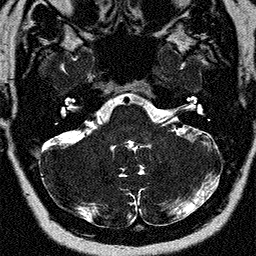
Axial MRI of the internal auditory canals at 1 T in a woman, from routine clinical care. The patient's right is on the left of the image.
Thin-slice T2-weighted image, slice 12/30 from the bottom; slice spacing 0.7 mm.
Findings:
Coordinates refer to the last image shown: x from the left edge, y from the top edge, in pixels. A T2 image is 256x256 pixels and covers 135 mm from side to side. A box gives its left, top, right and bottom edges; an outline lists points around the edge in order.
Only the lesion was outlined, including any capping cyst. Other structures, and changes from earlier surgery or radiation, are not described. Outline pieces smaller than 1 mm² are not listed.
Acoustic neuroma (vestibular schwannoma) on the right, outline (78,110), (78,113), (81,114), (86,120), (95,120), (95,118), (96,118), (95,114), (93,114), (85,109), (79,109). Longest in-plane diameter 10 mm, perpendicular width 5 mm. Its signal is lower than that of CSF on this sequence.
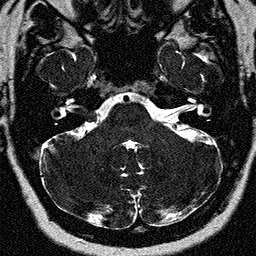
Slice 14 of 30, 1.4 mm higher.
Tumor: outline (73,110), (73,113), (77,113), (77,114), (81,115), (87,122), (95,122), (96,121), (95,111), (92,111), (90,109), (87,109), (84,107), (76,108). Longest in-plane diameter 13 mm, perpendicular width 7 mm. It is darker than the cerebrospinal fluid.
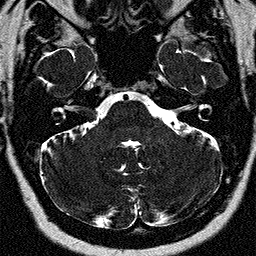
Slice 16 of 30, 1.4 mm higher.
Tumor: outline (76,108), (78,113), (80,113), (81,115), (83,115), (86,118), (87,122), (95,123), (96,115), (97,115), (97,112), (95,110), (93,110), (91,108), (87,108), (87,107), (77,107). Longest in-plane diameter 13 mm, perpendicular width 7.5 mm. Compared with the bright fluid it appears gray.
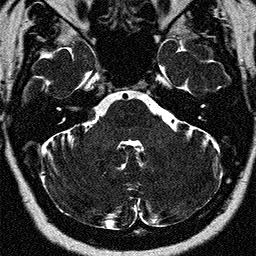
Slice 18 of 30, 1.4 mm higher.
Tumor: 2 parts, box (x1=86 y1=109 x2=96 y2=120); box (x1=77 y1=107 x2=83 y2=111).
Summary:
These levels pass through most of the tumor, which is 6.3 mm tall in all.